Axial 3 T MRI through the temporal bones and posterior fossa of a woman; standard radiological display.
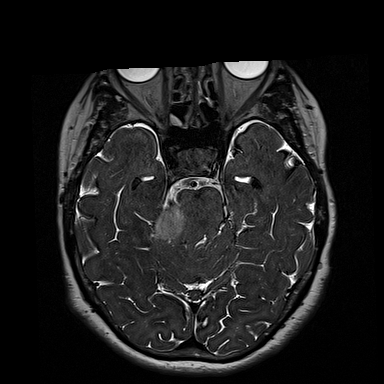
High-resolution T2-weighted (SPACE), slice 70 of 88 (counted upward, 0.5 mm apart).
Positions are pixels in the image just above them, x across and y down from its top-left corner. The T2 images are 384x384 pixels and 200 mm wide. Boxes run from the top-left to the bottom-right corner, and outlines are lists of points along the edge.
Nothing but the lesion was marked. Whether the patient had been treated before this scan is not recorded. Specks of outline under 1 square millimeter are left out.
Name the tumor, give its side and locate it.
Right acoustic neuroma (vestibular schwannoma): box left=155, top=206, right=185, bottom=240. Longest in-plane diameter 20 mm, perpendicular width 16 mm. Compared with the bright fluid it appears gray.
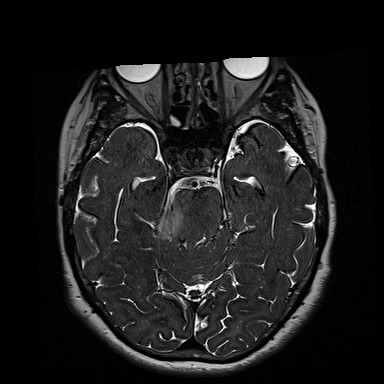
Slice 72 of 88, 1 mm higher.
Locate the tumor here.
Schwannoma, box left=158, top=210, right=177, bottom=240. Longest in-plane diameter 16 mm, perpendicular width 9.6 mm. Compared with the bright fluid it appears gray.
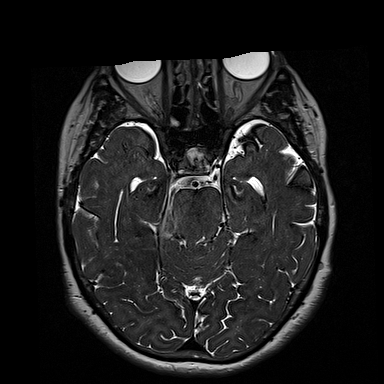
Slice 74 of 88, 1 mm higher.
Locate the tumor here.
Schwannoma, box left=160, top=209, right=177, bottom=240. Longest in-plane diameter 16 mm, perpendicular width 8.6 mm. It is darker than the cerebrospinal fluid.
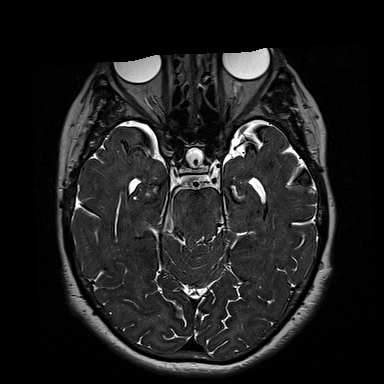
Slice 76 of 88, 1 mm higher.
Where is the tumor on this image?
Schwannoma, box left=166, top=215, right=172, bottom=229. Longest in-plane diameter 7.4 mm, perpendicular width 3 mm.
These levels pass through the upper part of the tumor, which is 34 mm tall in all.